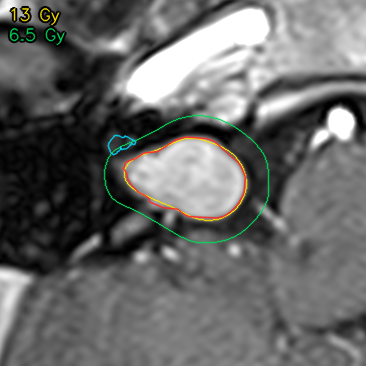
Gamma Knife treatment plan for a 32-year-old male patient, shown on enlarged axial MRI (50 mm across). The patient's right is on the left of the image.
Post-gadolinium T1-weighted, lower part of the target.
Findings:
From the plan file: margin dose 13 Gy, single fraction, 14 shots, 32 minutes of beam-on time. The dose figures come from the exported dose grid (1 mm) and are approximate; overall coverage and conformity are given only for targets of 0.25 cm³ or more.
The red line is the outline of the target, a right acoustic neuroma (vestibular schwannoma). The yellow line is the prescription isodose, 13 Gy, and the green line is half of it, 6.5 Gy. Cyan: the right cochlea. The prescription line covers about 98% of the target on this slice. The 6.5 Gy line crosses the cochlea on this slice.
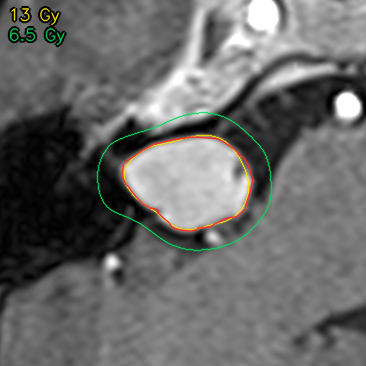
Post-gadolinium T1-weighted, largest cross-section of the target.
The prescription line covers about 97% of the target on this slice.
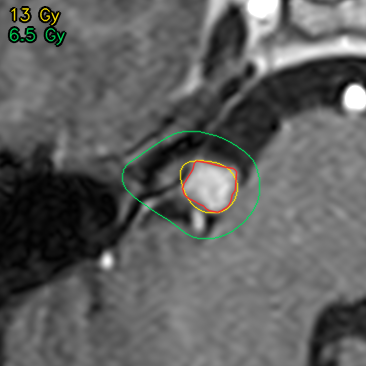
Post-gadolinium T1-weighted, upper part of the target.
The prescription line covers about 97% of the target on this slice.
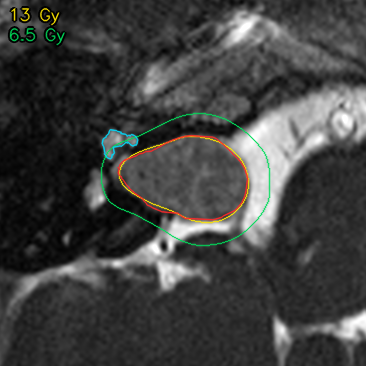
Heavily T2-weighted 3D CISS, level of the cochlea.
The prescription line covers about 98% of the target on this slice. The 6.5 Gy line crosses the cochlea on this slice.
Summary:
The target volume is 1.5 cm³ and the prescription isodose volume is 1.5 cm³. Coverage is about 95% and selectivity about 0.95, for a Paddick conformity index of about 0.90. The gradient index is about 2.5. The maximum dose is about 30 Gy, so the prescription falls on the 43% isodose.
Over all its slices, the cochlea receives a mean dose of about 6.9 Gy and a maximum of about 10.8 Gy.